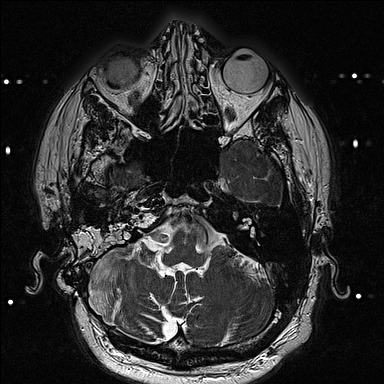
Stereotactic planning MRI (1.5 T), axial, 43-year-old male patient. Standard radiological display.
Thin-slice T2-weighted TSE, slice 17 of 40 (counted upward, 1.5 mm apart).
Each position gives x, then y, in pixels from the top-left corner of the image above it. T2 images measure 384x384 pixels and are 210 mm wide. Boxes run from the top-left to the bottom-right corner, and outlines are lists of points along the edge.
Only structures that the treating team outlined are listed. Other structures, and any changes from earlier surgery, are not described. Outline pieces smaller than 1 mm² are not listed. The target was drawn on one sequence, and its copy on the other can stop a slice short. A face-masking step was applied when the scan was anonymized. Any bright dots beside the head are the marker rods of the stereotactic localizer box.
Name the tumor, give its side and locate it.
On the patient's right side there is a vestibular schwannoma (acoustic neuroma): box [145, 228, 169, 243]. It measures 14 x 8.3 mm on this slice (longest diameter and the width at right angles to it). Its signal is lower than that of CSF on this sequence.
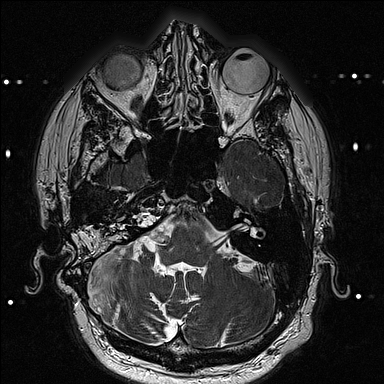
Slice 18 of 40, thin-slice T2-weighted TSE.
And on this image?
Tumor: box [144, 224, 169, 244]. It measures 14 x 11 mm on this slice (longest diameter and the width at right angles to it).
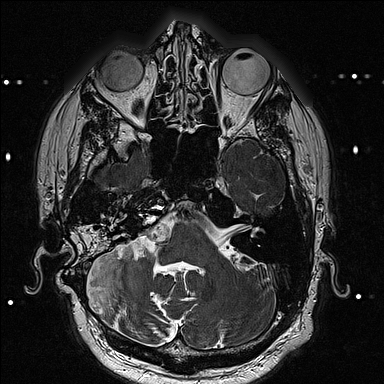
Slice 19 of 40, thin-slice T2-weighted TSE.
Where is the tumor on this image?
Tumor: box [141, 222, 171, 244]. It measures 17 x 12 mm on this slice (longest diameter and the width at right angles to it).
These levels pass through the lower part of the tumor, which is 24 mm tall in all.